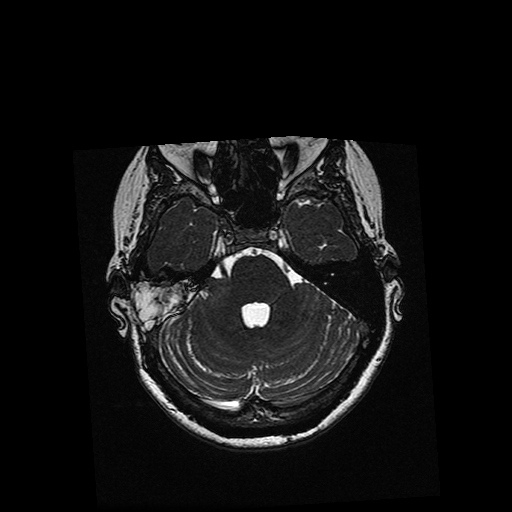
Axial MRI of the internal auditory canals at 1.5 T in a female patient, from routine clinical care. The patient's right is on the left of the image.
Slice 87 of 164, FIESTA (0.4 mm spacing, numbered from below).
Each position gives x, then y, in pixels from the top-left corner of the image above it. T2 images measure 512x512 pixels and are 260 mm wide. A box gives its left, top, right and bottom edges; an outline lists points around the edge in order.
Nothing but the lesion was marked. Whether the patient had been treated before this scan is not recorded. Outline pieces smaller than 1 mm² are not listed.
On the patient's right side there is a vestibular schwannoma: outline [205, 279], [205, 283], [208, 284], [208, 286], [209, 286], [208, 290], [211, 291], [212, 293], [224, 291], [224, 290], [226, 290], [227, 286], [229, 285], [229, 282], [226, 279], [217, 279], [215, 277], [208, 277], [207, 279]. On this slice it is 12 mm along its longest axis and 8.5 mm across. Its signal is lower than that of CSF on this sequence.
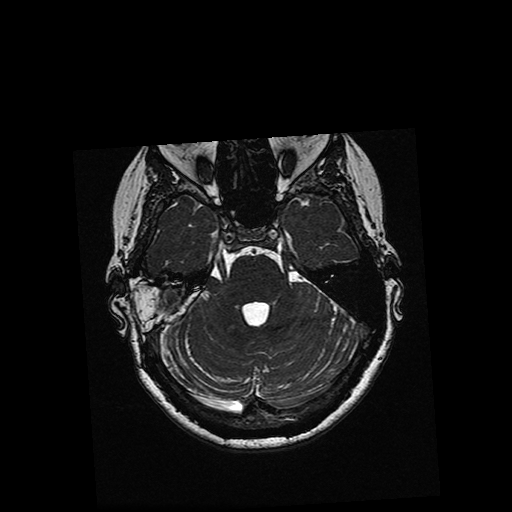
Slice 90 of 164.
Tumor: outline [209, 276], [209, 280], [206, 284], [207, 291], [209, 291], [212, 294], [219, 293], [220, 290], [223, 289], [222, 284], [220, 283], [220, 281], [217, 278], [214, 278], [213, 276]. On this slice it is 9.9 mm along its longest axis and 8.3 mm across. It is darker than the cerebrospinal fluid.
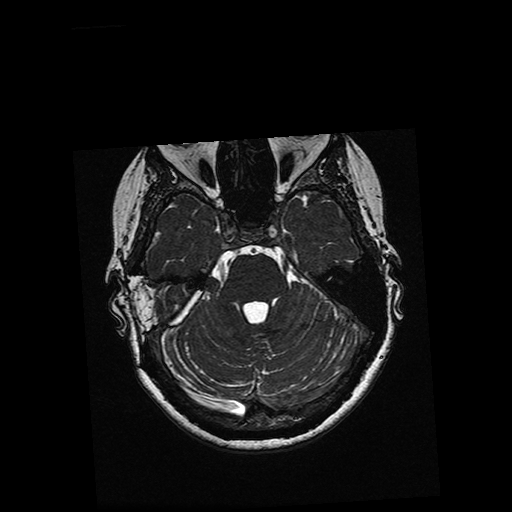
Slice 93 of 164.
Tumor: outline [209, 277], [209, 279], [205, 283], [205, 290], [208, 291], [209, 293], [214, 293], [220, 289], [220, 282], [215, 277]. On this slice it is 8.6 mm along its longest axis and 8.1 mm across.
These levels pass through the upper part of a right vestibular schwannoma that spans 15 mm from bottom to top.